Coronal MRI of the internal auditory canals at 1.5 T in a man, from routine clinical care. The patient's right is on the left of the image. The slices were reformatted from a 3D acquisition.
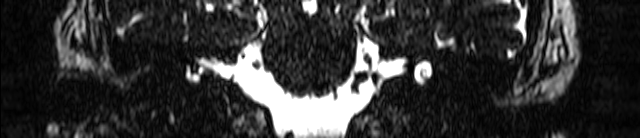
T2-weighted, slice 27 of 60 (counted from the front, 0.4 mm apart).
FINDINGS:
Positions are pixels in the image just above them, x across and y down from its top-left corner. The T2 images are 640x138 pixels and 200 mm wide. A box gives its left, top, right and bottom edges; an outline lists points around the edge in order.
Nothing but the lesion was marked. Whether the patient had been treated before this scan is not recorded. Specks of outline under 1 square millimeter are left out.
There is a left-sided vestibular schwannoma, 3 parts, box (x1=352 y1=72 x2=367 y2=94); box (x1=381 y1=58 x2=393 y2=62); box (x1=377 y1=74 x2=381 y2=77).
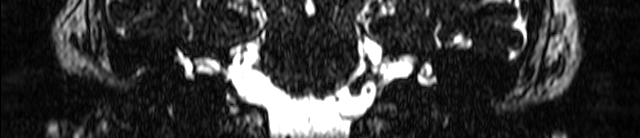
Slice 30 of 60, 1.2 mm further back.
Schwannoma, 3 parts, outline (383,74), (365,73), (365,74), (359,75), (356,78), (354,84), (350,87), (350,92), (352,94), (352,97), (361,96), (360,91), (363,89), (363,85), (365,82), (367,82), (367,81), (377,81), (379,78), (383,77); box (x1=382 y1=58 x2=395 y2=62); box (x1=378 y1=86 x2=382 y2=90).
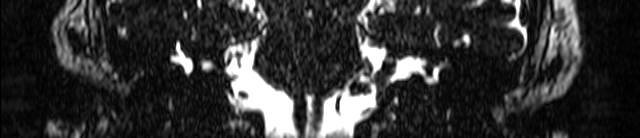
Slice 33 of 60, 1.2 mm further back.
Schwannoma, outline (398,59), (386,58), (380,71), (370,73), (368,84), (362,83), (361,79), (356,79), (350,86), (351,97), (370,97), (373,83), (377,86), (377,94), (382,94), (390,82), (389,77), (396,70). Longest in-plane diameter 19 mm, perpendicular width 8.7 mm.
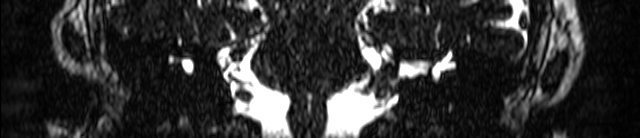
Slice 36 of 60, 1.2 mm further back.
Schwannoma, outline (399,59), (389,58), (389,60), (385,61), (381,65), (374,80), (369,81), (366,87), (358,89), (359,93), (364,95), (369,92), (374,94), (387,94), (390,83), (399,81), (397,78), (400,70). Longest in-plane diameter 16 mm, perpendicular width 8.2 mm. Its signal is lower than that of CSF on this sequence.
IMPRESSION:
These levels pass through the front part of a left vestibular schwannoma that spans 15 mm from front to back.